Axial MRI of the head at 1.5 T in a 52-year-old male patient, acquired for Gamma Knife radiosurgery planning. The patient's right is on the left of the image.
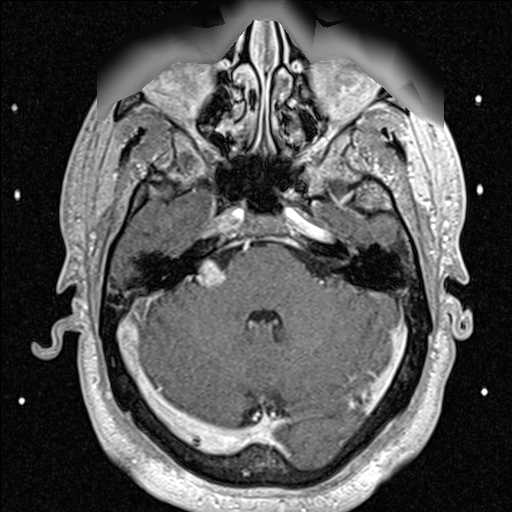
Post-gadolinium T1-weighted image, slice 38/120 from the bottom; slice spacing 1.5 mm.
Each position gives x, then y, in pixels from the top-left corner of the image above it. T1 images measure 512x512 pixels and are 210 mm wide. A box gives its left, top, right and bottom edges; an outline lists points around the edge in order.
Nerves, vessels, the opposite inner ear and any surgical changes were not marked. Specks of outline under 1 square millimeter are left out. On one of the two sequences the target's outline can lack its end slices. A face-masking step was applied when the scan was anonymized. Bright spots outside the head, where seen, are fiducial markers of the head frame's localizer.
Right vestibular schwannoma (acoustic neuroma): box left=201, top=260, right=227, bottom=289. On this slice it is 12 mm along its longest axis and 10 mm across. It enhances and is brighter than brain.
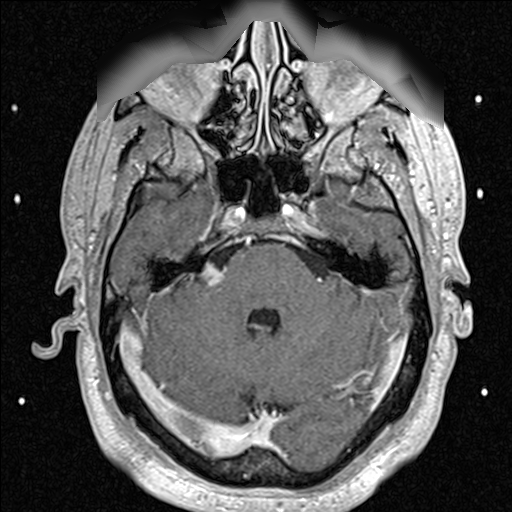
Slice 39 of 120, post-gadolinium T1-weighted.
Tumor: box left=204, top=266, right=225, bottom=287. On this slice it is 9 mm along its longest axis and 8 mm across. This slice clips the upper edge of the tumor.
These levels pass through the upper part of the tumor, which is 9 mm tall in all.